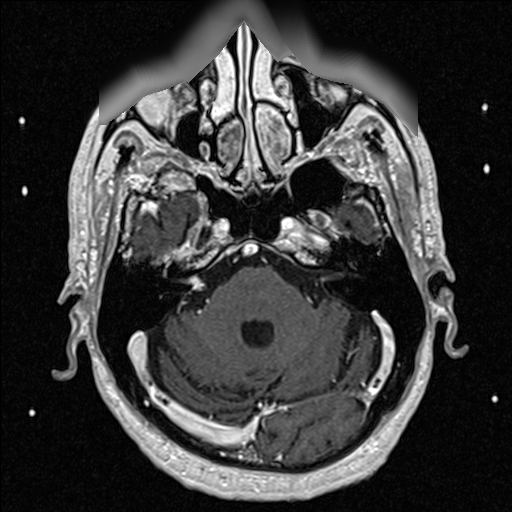
MRI through the posterior fossa, axial plane, 1.5 T. 81-year-old man; planning study for stereotactic radiosurgery. Anterior is up and the patient's left is on the viewer's right.
Contrast-enhanced T1-weighted 3D gradient-echo, slice 43 of 160 (counted upward, 1 mm apart).
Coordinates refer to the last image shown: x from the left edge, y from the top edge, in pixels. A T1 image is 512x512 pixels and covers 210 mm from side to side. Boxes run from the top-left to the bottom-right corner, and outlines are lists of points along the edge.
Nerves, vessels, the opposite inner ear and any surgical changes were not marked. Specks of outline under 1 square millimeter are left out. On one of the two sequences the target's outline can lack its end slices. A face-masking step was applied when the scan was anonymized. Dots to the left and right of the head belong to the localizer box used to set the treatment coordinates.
There is a right-sided vestibular schwannoma (acoustic neuroma), box {"left": 189, "top": 276, "right": 201, "bottom": 290}. On this slice it is 5.7 mm along its longest axis and 5 mm across. It enhances and is brighter than brain.
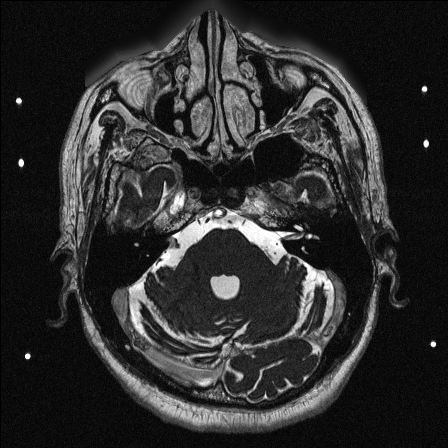
Nearly the same level, high-resolution T2-weighted (CISS), slice 40/80.
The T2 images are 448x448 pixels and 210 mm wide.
Tumor: box {"left": 168, "top": 239, "right": 175, "bottom": 247}. On this slice it is 3.9 mm along its longest axis and 3.6 mm across.
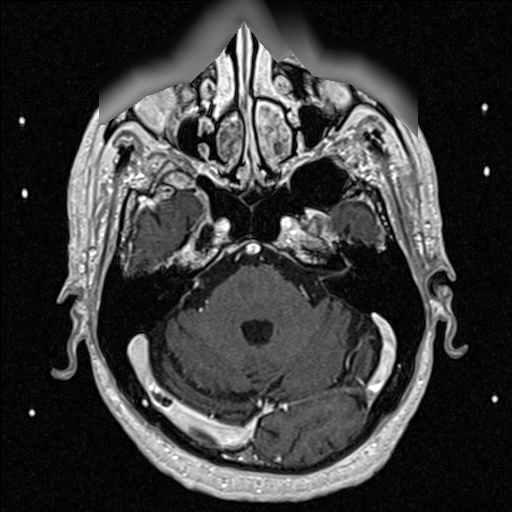
Contrast-enhanced T1-weighted 3D gradient-echo, one slice higher (44/160).
Tumor: box {"left": 194, "top": 282, "right": 199, "bottom": 287}. On this slice it is 2.4 mm along its longest axis and 1.6 mm across. The lesion enhances. This is the highest slice with a tumor outline.
These levels pass through the upper part of a right vestibular schwannoma (acoustic neuroma) that spans 7 mm from bottom to top.